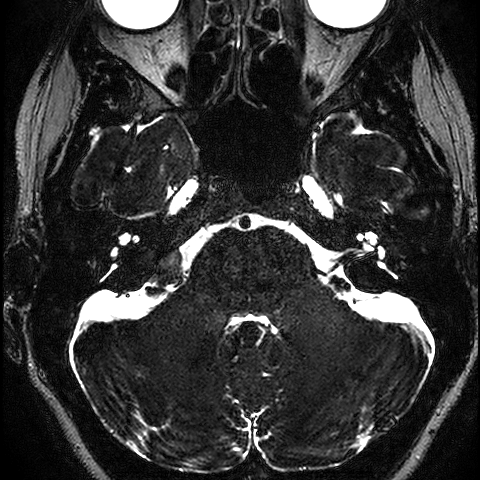
Routine MRI of the internal auditory meatuses and cerebellopontine angles, axial plane, 3 T, woman. The patient's left is on the viewer's right.
High-resolution T2-weighted (DRIVE), slice 23 of 50 (counted upward, 0.5 mm apart).
FINDINGS:
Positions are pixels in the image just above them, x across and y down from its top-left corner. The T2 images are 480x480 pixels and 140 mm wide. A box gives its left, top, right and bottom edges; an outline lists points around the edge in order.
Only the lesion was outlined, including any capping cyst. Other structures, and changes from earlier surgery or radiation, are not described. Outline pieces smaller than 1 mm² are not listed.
On the patient's right side there is a vestibular schwannoma: box {"x1": 150, "y1": 250, "x2": 182, "y2": 285}. Longest in-plane diameter 13 mm, perpendicular width 8.1 mm. Compared with the bright fluid it appears gray.
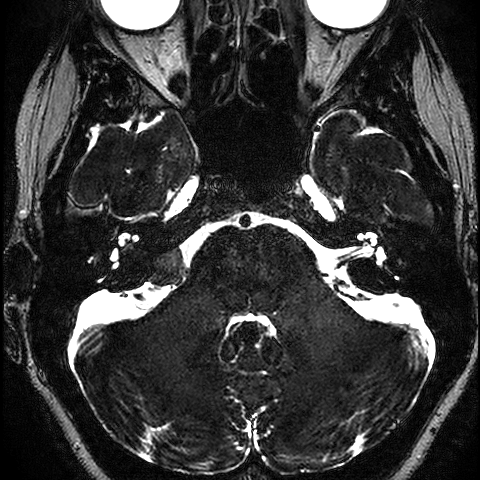
Slice 25 of 50.
The tumor on this image: box {"x1": 151, "y1": 249, "x2": 182, "y2": 286}. Longest in-plane diameter 13 mm, perpendicular width 10 mm. Compared with the bright fluid it appears gray.
Summary:
These levels pass through the lower part of the tumor, which is 12 mm tall in all.